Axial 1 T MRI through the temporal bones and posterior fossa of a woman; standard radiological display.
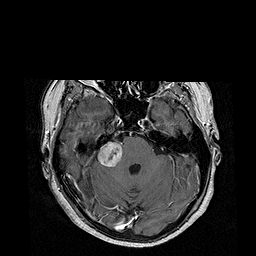
Post-gadolinium T1-weighted, slice 26 of 90 (counted upward, 2 mm apart).
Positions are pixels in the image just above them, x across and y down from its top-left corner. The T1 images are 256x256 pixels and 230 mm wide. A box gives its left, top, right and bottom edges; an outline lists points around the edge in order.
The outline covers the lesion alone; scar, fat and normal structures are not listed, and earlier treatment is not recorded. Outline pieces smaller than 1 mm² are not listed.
Right acoustic neuroma (vestibular schwannoma): box left=98, top=142, right=123, bottom=167. Longest in-plane diameter 26 mm, perpendicular width 24 mm. It is bright after contrast.
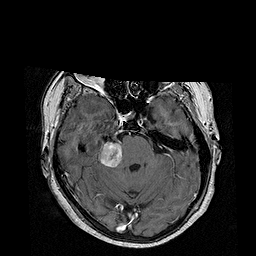
Slice 27 of 90.
Schwannoma, box left=99, top=142, right=123, bottom=168. Longest in-plane diameter 25 mm, perpendicular width 24 mm. It enhances and is brighter than brain.
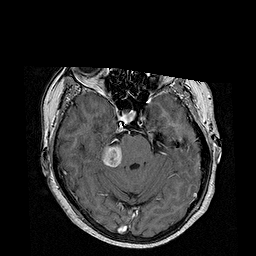
Slice 28 of 90.
Schwannoma, box left=102, top=145, right=122, bottom=168. Longest in-plane diameter 22 mm, perpendicular width 20 mm.
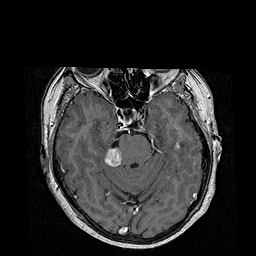
Slice 29 of 90.
Schwannoma, box left=104, top=148, right=123, bottom=168. Longest in-plane diameter 19 mm, perpendicular width 17 mm. It enhances and is brighter than brain.
These levels pass through the upper part of the tumor, which is 28 mm tall in all.